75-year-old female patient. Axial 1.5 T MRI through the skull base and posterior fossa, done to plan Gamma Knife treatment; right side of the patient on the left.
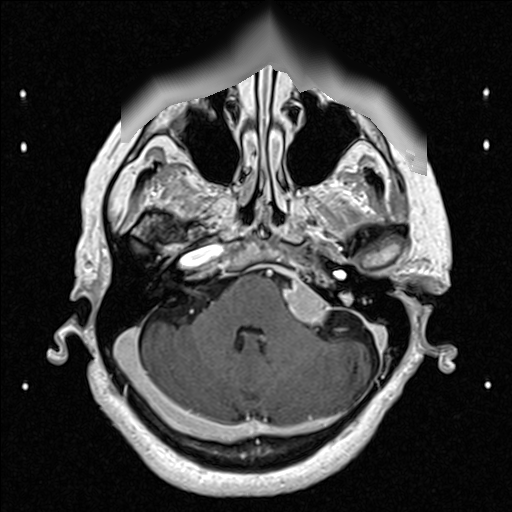
T1-weighted with contrast image, slice 37/120 from the bottom; slice spacing 1.5 mm.
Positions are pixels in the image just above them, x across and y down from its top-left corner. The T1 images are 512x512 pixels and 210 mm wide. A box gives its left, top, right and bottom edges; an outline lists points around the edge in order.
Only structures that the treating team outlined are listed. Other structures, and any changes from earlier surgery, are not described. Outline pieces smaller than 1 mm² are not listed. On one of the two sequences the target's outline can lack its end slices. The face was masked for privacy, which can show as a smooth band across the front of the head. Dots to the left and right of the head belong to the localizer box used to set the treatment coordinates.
Left vestibular schwannoma (acoustic neuroma): box (x1=283 y1=278 x2=329 y2=324). Longest in-plane diameter 21 mm, perpendicular width 15 mm. It enhances strongly and fairly evenly.
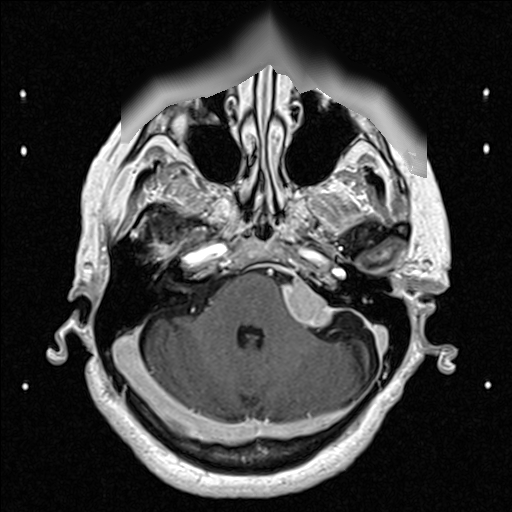
Slice 38 of 120, T1-weighted with contrast.
Tumor: box (x1=282 y1=276 x2=333 y2=327). Longest in-plane diameter 24 mm, perpendicular width 15 mm.
These levels pass through the lower part of the tumor, which is 24 mm tall in all.